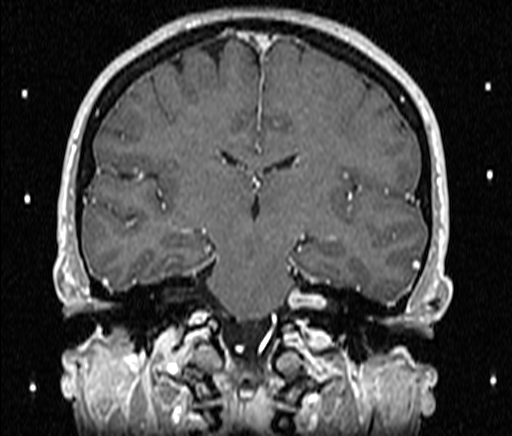
Stereotactic planning MRI (1.5 T), 51-year-old woman, reformatted in the coronal plane from axial slices. Superior is up; the patient's left is on the viewer's right.
Coronal view, T1-weighted with contrast.
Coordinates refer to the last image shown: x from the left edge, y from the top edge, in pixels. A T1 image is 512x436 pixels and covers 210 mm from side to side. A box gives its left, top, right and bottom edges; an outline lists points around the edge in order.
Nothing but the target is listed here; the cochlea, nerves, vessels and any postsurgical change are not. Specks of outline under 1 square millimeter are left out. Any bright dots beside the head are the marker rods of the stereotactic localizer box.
Acoustic neuroma (vestibular schwannoma) on the left, box [288, 288, 326, 309]. Transverse 16 mm, craniocaudal 8.6 mm in this plane. The lesion enhances.
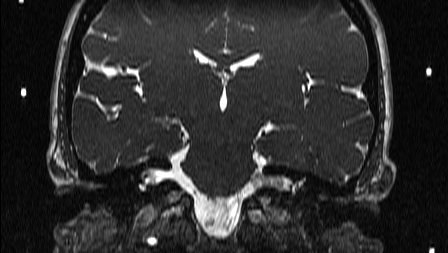
High-resolution T2-weighted (CISS), same coronal plane.
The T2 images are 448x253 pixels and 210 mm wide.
Tumor: box [252, 171, 285, 189]. Transverse 15 mm, craniocaudal 8.4 mm in this plane. Its signal is lower than that of CSF on this sequence.
From the outlines on all axial T1 slices, the tumor spans 16 mm from side to side, 8.3 mm from front to back and 9 mm from bottom to top; its volume is 0.43 cm³.